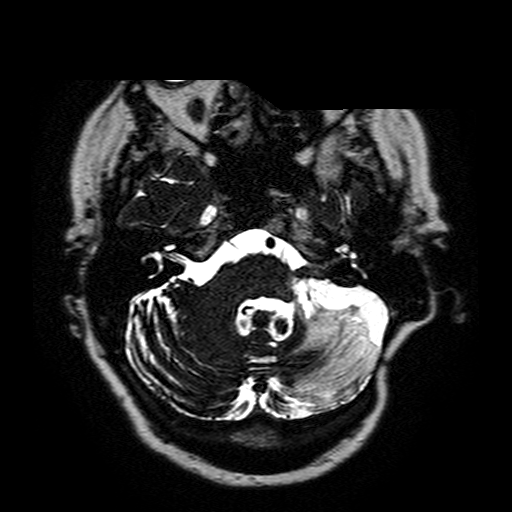
Axial 1.5 T MRI through the temporal bones and posterior fossa of a female patient; standard radiological display.
Heavily T2-weighted, slice 36 of 72 (counted upward, 0.6 mm apart).
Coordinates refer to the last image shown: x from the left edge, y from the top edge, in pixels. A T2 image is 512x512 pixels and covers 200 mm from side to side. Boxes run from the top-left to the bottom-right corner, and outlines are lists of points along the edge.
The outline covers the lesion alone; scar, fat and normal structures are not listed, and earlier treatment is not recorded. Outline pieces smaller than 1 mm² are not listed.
Vestibular schwannoma (acoustic neuroma) on the left, outline (297 270), (297 275), (301 276), (301 277), (324 278), (327 275), (326 270), (323 269), (321 266), (301 266). On this slice it is 12 mm along its longest axis and 5.4 mm across. Compared with the bright fluid it appears gray.
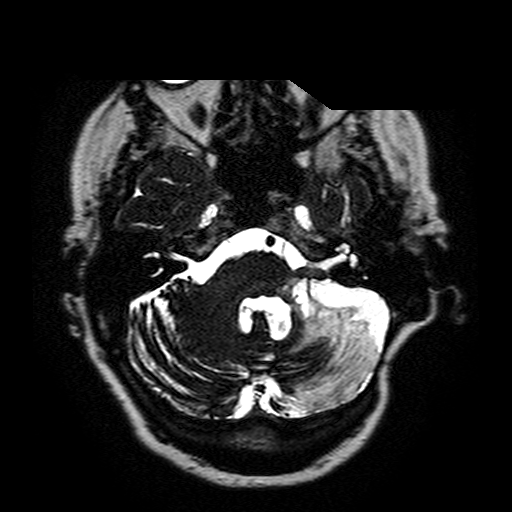
1.2 mm higher: slice 38/72.
Tumor: outline (296 270), (296 275), (298 275), (302 279), (305 279), (305 278), (324 279), (325 277), (327 277), (327 275), (324 273), (323 269), (316 267), (313 263), (308 263), (307 267), (302 267), (302 268). On this slice it is 12 mm along its longest axis and 7 mm across. Its signal is lower than that of CSF on this sequence.
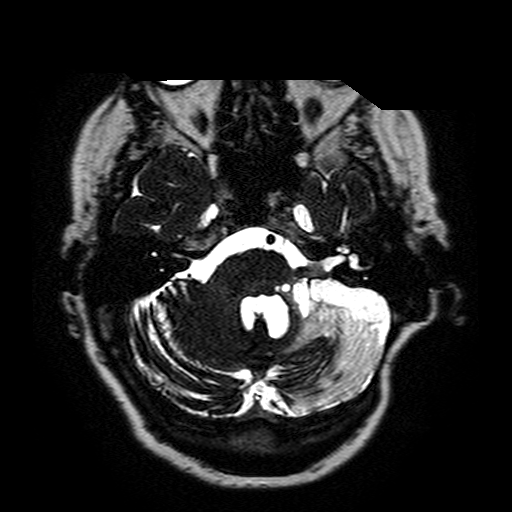
1.2 mm higher: slice 40/72.
Tumor: outline (296 270), (296 275), (298 275), (299 277), (322 279), (328 276), (321 264), (314 262), (310 263), (309 266), (298 268). On this slice it is 13 mm along its longest axis and 6.8 mm across. Its signal is lower than that of CSF on this sequence.
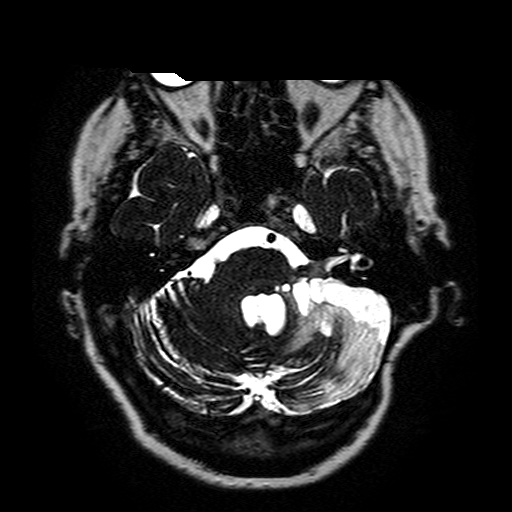
1.2 mm higher: slice 42/72.
Tumor: outline (325 262), (319 261), (316 263), (309 263), (308 265), (300 265), (297 272), (299 275), (302 275), (307 278), (312 278), (312 277), (323 278), (323 277), (326 277), (327 274), (325 273). On this slice it is 12 mm along its longest axis and 7.7 mm across.
These levels pass through the middle part of a left vestibular schwannoma (acoustic neuroma) that spans 19 mm from bottom to top.